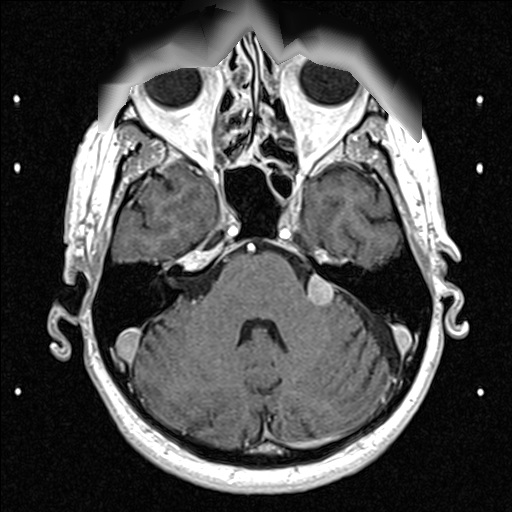
Stereotactic planning MRI (1.5 T), axial, 69-year-old male patient. Standard radiological display.
Contrast-enhanced T1-weighted, slice 40 of 120 (counted upward, 1.5 mm apart).
FINDINGS:
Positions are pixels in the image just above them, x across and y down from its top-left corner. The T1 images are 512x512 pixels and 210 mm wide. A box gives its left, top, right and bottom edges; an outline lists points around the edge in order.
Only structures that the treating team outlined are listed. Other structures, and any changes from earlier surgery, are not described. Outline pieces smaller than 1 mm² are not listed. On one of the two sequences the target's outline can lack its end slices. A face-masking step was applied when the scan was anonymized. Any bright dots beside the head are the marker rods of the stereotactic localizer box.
Vestibular schwannoma (acoustic neuroma) on the left, box {"left": 308, "top": 274, "right": 333, "bottom": 305}. It measures 13 x 10 mm on this slice (longest diameter and the width at right angles to it). It enhances strongly and fairly evenly.
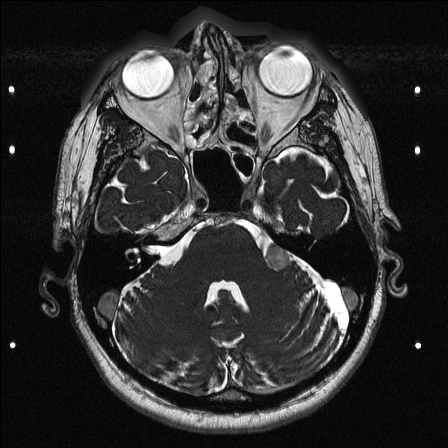
Nearly the same level, CISS, slice 27/80.
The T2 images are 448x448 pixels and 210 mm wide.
Schwannoma, box {"left": 267, "top": 243, "right": 289, "bottom": 270}. It measures 13 x 10 mm on this slice (longest diameter and the width at right angles to it). Compared with the bright fluid it appears gray.
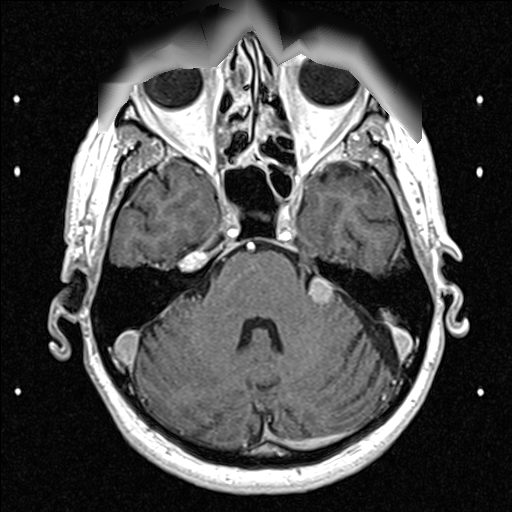
Slice 41 of 120, contrast-enhanced T1-weighted.
Schwannoma, box {"left": 310, "top": 278, "right": 333, "bottom": 303}. It measures 11 x 9.5 mm on this slice (longest diameter and the width at right angles to it). Enhancement is strong and mostly uniform.
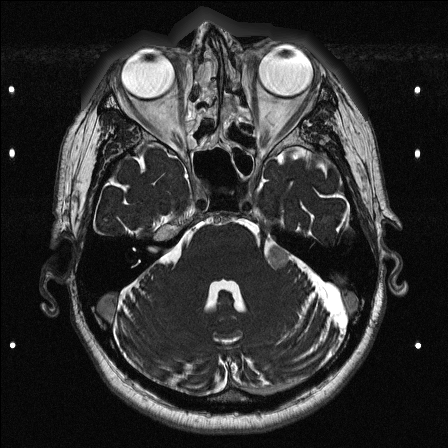
Nearly the same level, CISS, slice 28/80.
Schwannoma, box {"left": 269, "top": 246, "right": 288, "bottom": 268}. It measures 11 x 9.1 mm on this slice (longest diameter and the width at right angles to it). Its signal is lower than that of CSF on this sequence.
Summary:
These levels pass through the upper part of a left vestibular schwannoma (acoustic neuroma) that spans 15 mm from bottom to top.